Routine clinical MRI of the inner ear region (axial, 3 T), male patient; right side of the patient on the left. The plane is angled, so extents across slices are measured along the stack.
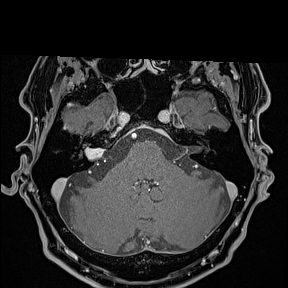
Post-gadolinium T1-weighted image, slice 24/44 from the bottom; slice spacing 1 mm.
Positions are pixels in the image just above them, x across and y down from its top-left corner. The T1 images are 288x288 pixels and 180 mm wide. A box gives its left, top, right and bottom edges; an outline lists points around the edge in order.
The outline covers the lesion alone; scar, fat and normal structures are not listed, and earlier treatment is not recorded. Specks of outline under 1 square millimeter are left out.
Right acoustic neuroma (vestibular schwannoma): outline (84 153), (85 153), (85 157), (89 161), (97 161), (98 159), (103 157), (103 154), (107 151), (107 149), (86 147). It measures 14 x 10 mm on this slice (longest diameter and the width at right angles to it). It enhances and is brighter than brain.
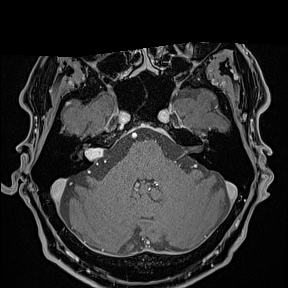
Slice 25 of 44, 1 mm higher.
Tumor: outline (85 149), (85 156), (88 161), (100 160), (107 153), (106 149), (100 149), (100 148). It measures 14 x 9.9 mm on this slice (longest diameter and the width at right angles to it).
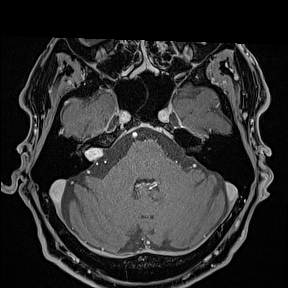
Slice 26 of 44, 1 mm higher.
Tumor: outline (85 152), (86 160), (95 161), (95 160), (98 160), (100 157), (102 157), (103 149), (90 148). It measures 12 x 9.1 mm on this slice (longest diameter and the width at right angles to it). It enhances strongly and fairly evenly.
Largest axial size 14 x 10 mm, craniocaudal extent 9 mm, volume 0.54 cm³ (from the T1 outlines on all slices).